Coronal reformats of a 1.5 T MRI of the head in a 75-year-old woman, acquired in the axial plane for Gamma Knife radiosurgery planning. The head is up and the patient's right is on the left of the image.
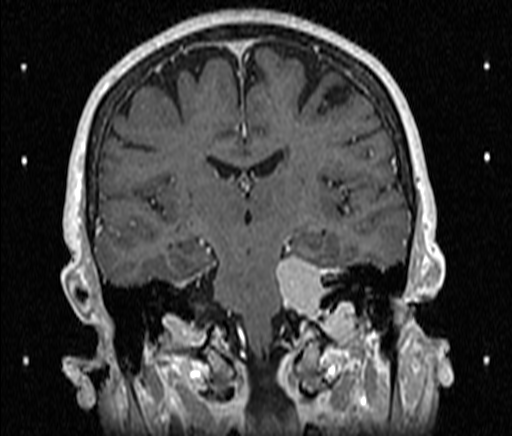
Contrast-enhanced T1-weighted 3D gradient-echo, coronal plane 1 of 3, front to back.
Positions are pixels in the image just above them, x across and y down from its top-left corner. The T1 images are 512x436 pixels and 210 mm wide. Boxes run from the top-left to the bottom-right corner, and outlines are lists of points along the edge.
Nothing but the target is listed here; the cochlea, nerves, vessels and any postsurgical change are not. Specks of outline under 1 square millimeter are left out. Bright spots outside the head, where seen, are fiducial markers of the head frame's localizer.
There is a left-sided vestibular schwannoma, box {"left": 276, "top": 258, "right": 325, "bottom": 313}. It measures 20 mm from side to side and 23 mm from top to bottom in this plane. The lesion enhances fairly homogeneously.
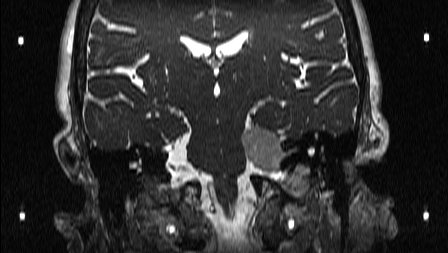
The same plane, heavily T2-weighted 3D CISS.
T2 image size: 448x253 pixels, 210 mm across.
Schwannoma, box {"left": 241, "top": 126, "right": 285, "bottom": 174}. It measures 21 mm from side to side and 22 mm from top to bottom in this plane. Its signal is lower than that of CSF on this sequence.
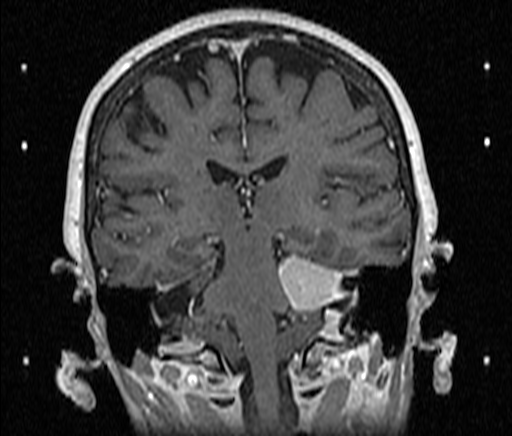
Contrast-enhanced T1-weighted 3D gradient-echo, coronal plane 2 of 3, front to back.
Schwannoma, box {"left": 278, "top": 258, "right": 340, "bottom": 310}. It measures 25 mm from side to side and 21 mm from top to bottom in this plane. Enhancement is strong and mostly uniform.
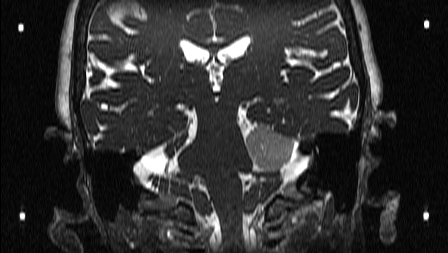
The same plane, heavily T2-weighted 3D CISS.
Schwannoma, box {"left": 243, "top": 126, "right": 297, "bottom": 171}. It measures 25 mm from side to side and 21 mm from top to bottom in this plane. It is darker than the cerebrospinal fluid.
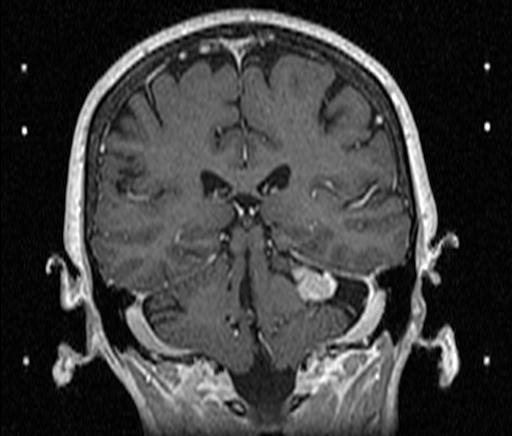
Contrast-enhanced T1-weighted 3D gradient-echo, coronal plane 3 of 3, front to back.
Schwannoma, box {"left": 295, "top": 267, "right": 336, "bottom": 300}. It measures 17 mm from side to side and 14 mm from top to bottom in this plane. The lesion enhances fairly homogeneously.
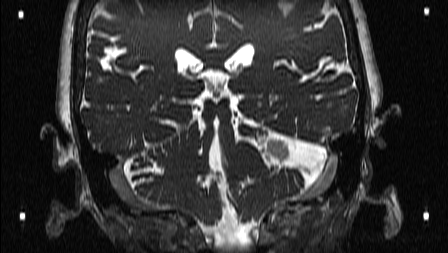
The same plane, heavily T2-weighted 3D CISS.
Schwannoma, box {"left": 257, "top": 134, "right": 294, "bottom": 163}. It measures 17 mm from side to side and 14 mm from top to bottom in this plane.
Overall extent on T1: 28 mm transverse, 26 mm anteroposterior, 24 mm craniocaudal. Volume 6.4 cm³.